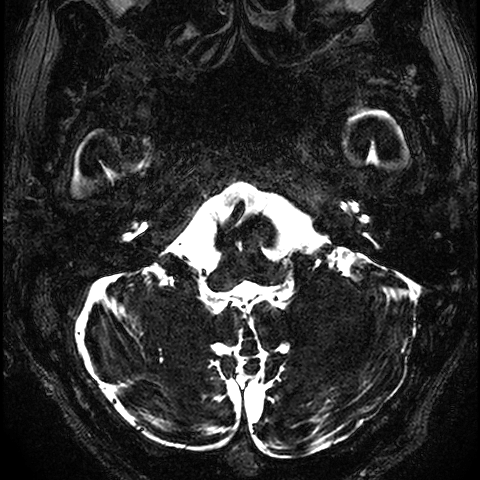
Axial 3 T MRI through the temporal bones and posterior fossa of a man; standard radiological display.
Heavily T2-weighted image, slice 16/40 from the bottom; slice spacing 0.5 mm.
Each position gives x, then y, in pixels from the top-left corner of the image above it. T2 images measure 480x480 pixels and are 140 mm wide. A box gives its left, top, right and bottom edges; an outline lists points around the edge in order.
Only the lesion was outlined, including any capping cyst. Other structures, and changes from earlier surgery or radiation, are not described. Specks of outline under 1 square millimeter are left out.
On the patient's left side there is a vestibular schwannoma: box left=313, top=214, right=351, bottom=234. Longest in-plane diameter 11 mm, perpendicular width 5.3 mm. Compared with the bright fluid it appears gray.
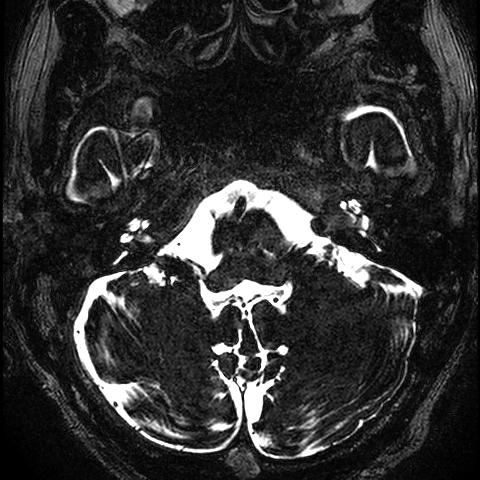
Slice 18 of 40, 1 mm higher.
Schwannoma, box left=311, top=215, right=352, bottom=236. Longest in-plane diameter 12 mm, perpendicular width 6.5 mm. It is darker than the cerebrospinal fluid.
These levels pass through the lower part of a left vestibular schwannoma that spans 8 mm from bottom to top.